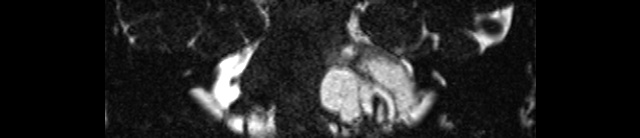
Coronal MRI of the internal auditory canals at 1.5 T in a male patient, from routine clinical care. The patient's right is on the left of the image. The slices were reformatted from a 3D acquisition.
Slice 49 of 100, high-resolution T2-weighted (SPACE) (0.4 mm spacing, numbered from anterior to posterior).
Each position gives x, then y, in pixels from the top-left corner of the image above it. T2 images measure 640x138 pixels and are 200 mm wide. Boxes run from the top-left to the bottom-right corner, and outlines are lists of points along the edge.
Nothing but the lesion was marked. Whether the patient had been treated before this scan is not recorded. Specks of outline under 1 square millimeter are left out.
Left vestibular schwannoma (acoustic neuroma): outline [326,57], [327,68], [318,85], [325,118], [356,124], [360,130], [381,130], [403,124], [405,117], [418,108], [419,90], [412,83], [402,56], [388,52], [383,46], [356,41]. It measures 33 x 29 mm on this slice (longest diameter and the width at right angles to it).
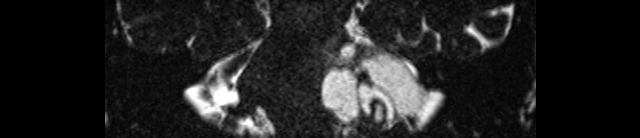
Slice 52 of 100, 1.2 mm further back.
The tumor on this image: outline [327,57], [327,69], [319,84], [325,118], [360,130], [381,130], [407,124], [408,118], [418,116], [424,103], [423,90], [415,83], [403,56], [382,46], [353,42]. It measures 34 x 30 mm on this slice (longest diameter and the width at right angles to it).
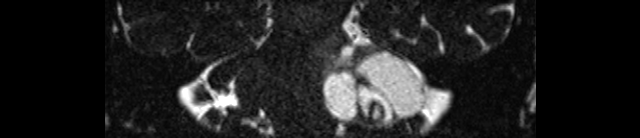
Slice 55 of 100, 1.2 mm further back.
The tumor on this image: outline [325,60], [328,68], [323,71], [320,90], [326,100], [327,118], [361,130], [381,130], [423,116], [425,90], [405,56], [382,47], [350,45], [339,47]. It measures 35 x 29 mm on this slice (longest diameter and the width at right angles to it).
These levels pass through the middle part of the tumor, which measures 34 mm from front to back in all.